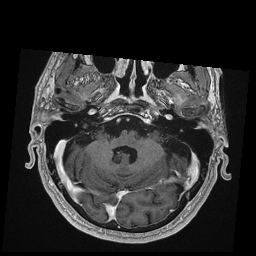
Routine clinical MRI of the inner ear region (axial, 1.5 T), male patient; right side of the patient on the left.
Contrast-enhanced T1-weighted image, slice 31/116 from the bottom; slice spacing 1.5 mm.
Findings:
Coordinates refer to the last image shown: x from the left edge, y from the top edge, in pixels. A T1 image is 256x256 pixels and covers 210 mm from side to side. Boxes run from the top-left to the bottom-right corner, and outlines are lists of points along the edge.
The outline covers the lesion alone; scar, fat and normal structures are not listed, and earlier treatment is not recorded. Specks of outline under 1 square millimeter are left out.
On the patient's right side there is a vestibular schwannoma: box (x1=101 y1=125 x2=104 y2=129). It measures 3.5 x 3.2 mm on this slice (longest diameter and the width at right angles to it). This is the lowest slice with a tumor outline.
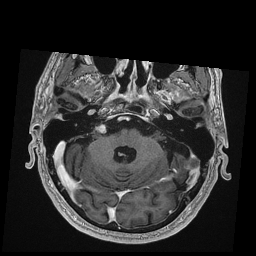
1.5 mm higher: slice 32/116.
Tumor: box (x1=95 y1=124 x2=107 y2=135). It measures 11 x 9 mm on this slice (longest diameter and the width at right angles to it). The enhancement is patchy, and part of the lesion stays darker.
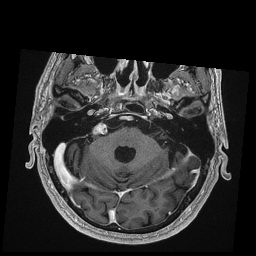
1.5 mm higher: slice 33/116.
Tumor: box (x1=92 y1=122 x2=108 y2=136). It measures 14 x 12 mm on this slice (longest diameter and the width at right angles to it).
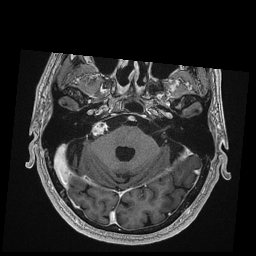
1.5 mm higher: slice 34/116.
Tumor: box (x1=91 y1=121 x2=109 y2=136). It measures 16 x 13 mm on this slice (longest diameter and the width at right angles to it). It enhances unevenly, with darker areas inside.
Impression:
These levels pass through the lower part of the tumor, which is 16 mm tall in all.